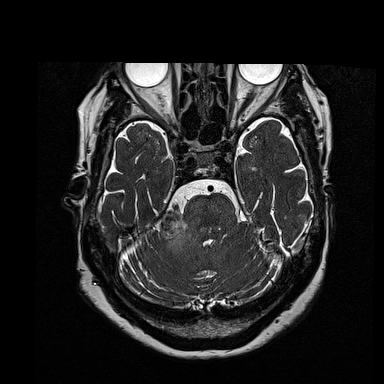
Routine MRI of the internal auditory meatuses and cerebellopontine angles, axial plane, 3 T, woman. The patient's left is on the viewer's right.
Slice 46 of 60, heavily T2-weighted (0.5 mm spacing, numbered from below).
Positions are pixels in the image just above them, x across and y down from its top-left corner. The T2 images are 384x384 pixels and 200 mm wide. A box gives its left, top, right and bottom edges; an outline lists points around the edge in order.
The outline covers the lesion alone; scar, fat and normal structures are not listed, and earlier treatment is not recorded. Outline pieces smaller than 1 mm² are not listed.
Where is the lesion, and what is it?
On the patient's right side there is a vestibular schwannoma (acoustic neuroma): outline [168, 212], [162, 218], [160, 233], [161, 233], [161, 237], [164, 240], [173, 240], [175, 237], [181, 235], [183, 232], [185, 232], [185, 230], [187, 229], [187, 223], [184, 221], [183, 217], [181, 215], [178, 215], [174, 212]. It measures 16 x 14 mm on this slice (longest diameter and the width at right angles to it). Its signal is lower than that of CSF on this sequence.
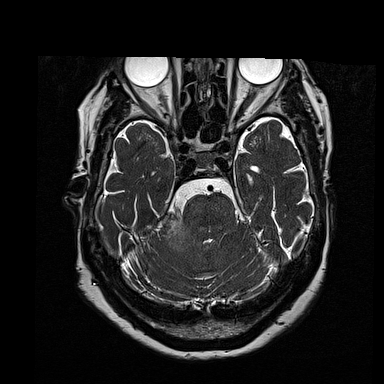
1 mm higher: slice 48/60.
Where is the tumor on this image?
Tumor: outline [172, 213], [165, 214], [165, 218], [162, 222], [162, 235], [164, 235], [164, 236], [170, 236], [172, 234], [177, 233], [180, 228], [179, 218]. It measures 13 x 9.8 mm on this slice (longest diameter and the width at right angles to it).
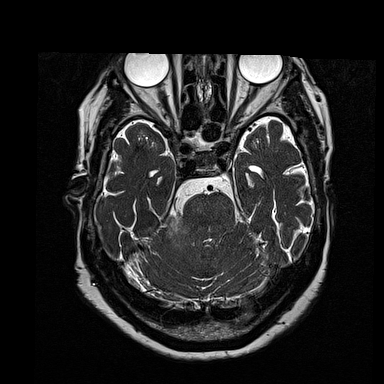
1 mm higher: slice 50/60.
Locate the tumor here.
Tumor: outline [168, 217], [167, 218], [167, 223], [166, 223], [166, 231], [168, 233], [173, 233], [176, 231], [176, 221], [175, 221], [174, 217]. It measures 8.8 x 6.7 mm on this slice (longest diameter and the width at right angles to it).
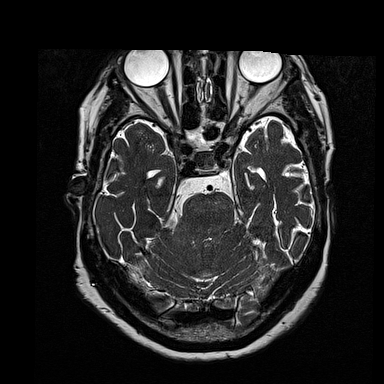
1 mm higher: slice 52/60.
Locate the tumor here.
Tumor: box left=169, top=219, right=175, bottom=227. It measures 4.6 x 3.6 mm on this slice (longest diameter and the width at right angles to it). The tumor's outline ends on this slice.
These levels pass through the upper part of a right vestibular schwannoma (acoustic neuroma) that spans 22 mm from bottom to top.